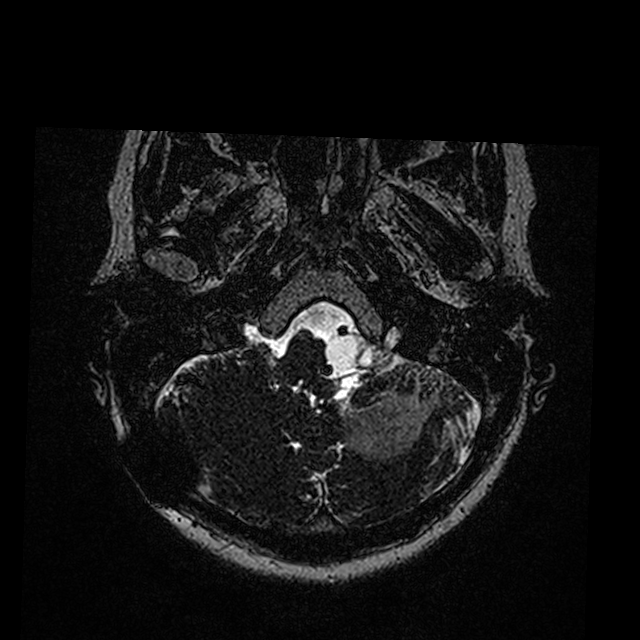
Routine clinical MRI of the inner ear region (axial, 1.5 T), woman; right side of the patient on the left.
T2-weighted 3D SPACE image, slice 36/104 from the bottom; slice spacing 0.6 mm.
Findings:
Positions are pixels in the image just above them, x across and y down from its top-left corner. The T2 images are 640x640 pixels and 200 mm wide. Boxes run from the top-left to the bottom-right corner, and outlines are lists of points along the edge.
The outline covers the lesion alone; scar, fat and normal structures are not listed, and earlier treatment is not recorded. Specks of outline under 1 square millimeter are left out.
On the patient's left side there is a vestibular schwannoma: outline (326,341), (325,362), (336,374), (352,374), (359,369), (378,373), (386,369), (393,360), (391,350), (372,345), (367,340), (362,339), (361,335), (340,333). Longest in-plane diameter 22 mm, perpendicular width 14 mm.
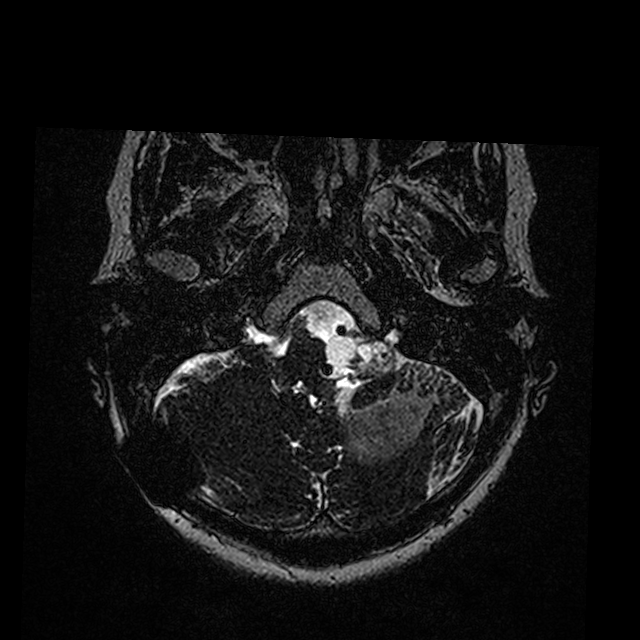
Slice 38 of 104, 1.2 mm higher.
The tumor on this image: outline (327,344), (326,367), (333,367), (360,379), (372,380), (384,377), (392,371), (396,363), (395,351), (383,341), (357,341), (349,337), (337,337), (330,339). Longest in-plane diameter 22 mm, perpendicular width 15 mm.
Summary:
These levels pass through the lower part of the tumor, which is 44 mm tall in all.